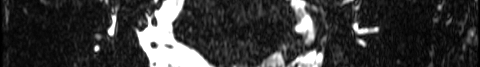
Routine MRI of the internal auditory meatuses and cerebellopontine angles, coronal plane, 3 T, man. The patient's left is on the viewer's right.
T2-weighted, slice 58 of 85 (counted from the front, 0.3 mm apart).
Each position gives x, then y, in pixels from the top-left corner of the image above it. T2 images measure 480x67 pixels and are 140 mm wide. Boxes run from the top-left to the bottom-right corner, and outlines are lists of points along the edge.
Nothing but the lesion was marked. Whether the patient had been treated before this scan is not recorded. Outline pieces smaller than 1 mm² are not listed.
Vestibular schwannoma (acoustic neuroma) on the left, outline [327, 11], [307, 10], [315, 22], [317, 35], [311, 44], [306, 42], [303, 35], [291, 35], [284, 47], [285, 56], [283, 62], [292, 62], [297, 60], [301, 54], [322, 48], [323, 37], [330, 33], [323, 22], [327, 16]. It measures 20 x 10 mm on this slice (longest diameter and the width at right angles to it). Compared with the bright fluid it appears gray.
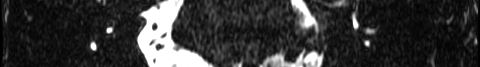
1.2 mm further back: slice 62/85.
Schwannoma, 2 parts, outline [325, 42], [323, 42], [321, 38], [316, 39], [314, 37], [315, 30], [308, 30], [306, 33], [294, 35], [293, 42], [287, 43], [286, 45], [287, 50], [284, 62], [293, 62], [301, 53], [310, 52], [313, 49], [322, 49]; box left=307, top=5, right=332, bottom=20. Its signal is lower than that of CSF on this sequence.
These levels pass through the middle part of a left vestibular schwannoma (acoustic neuroma) that spans 14 mm from front to back.